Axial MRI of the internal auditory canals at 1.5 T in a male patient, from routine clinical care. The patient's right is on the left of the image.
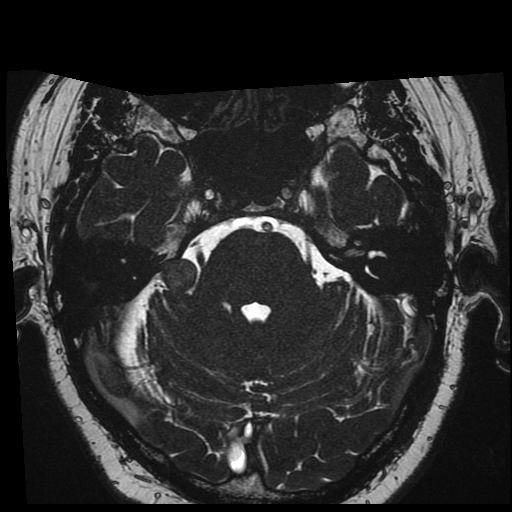
Slice 36 of 64, heavily T2-weighted 3D FIESTA (0.5 mm spacing, numbered from below).
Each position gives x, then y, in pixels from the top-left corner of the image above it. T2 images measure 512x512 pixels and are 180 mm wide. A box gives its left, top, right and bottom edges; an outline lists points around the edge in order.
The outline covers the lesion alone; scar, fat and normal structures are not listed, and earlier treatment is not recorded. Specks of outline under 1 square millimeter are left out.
Right vestibular schwannoma (acoustic neuroma): box {"left": 160, "top": 259, "right": 196, "bottom": 291}. On this slice it is 13 mm along its longest axis and 12 mm across. Compared with the bright fluid it appears gray.
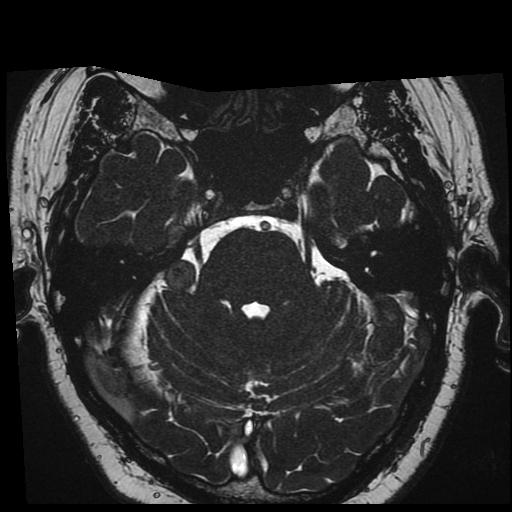
Slice 38 of 64.
Tumor: box {"left": 164, "top": 261, "right": 194, "bottom": 290}. On this slice it is 11 mm along its longest axis and 10 mm across. Its signal is lower than that of CSF on this sequence.
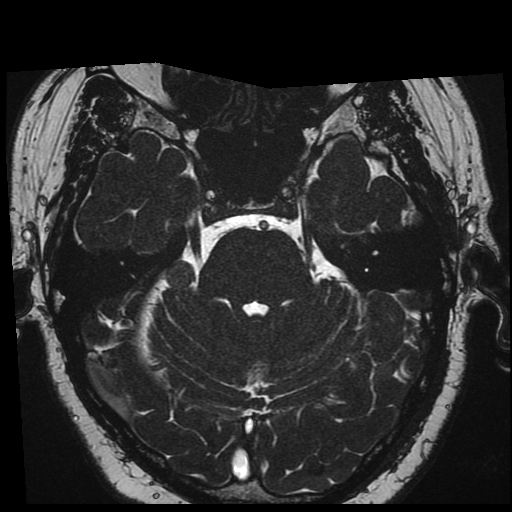
Slice 40 of 64.
Tumor: box {"left": 167, "top": 262, "right": 194, "bottom": 289}. On this slice it is 10 mm along its longest axis and 9.6 mm across.
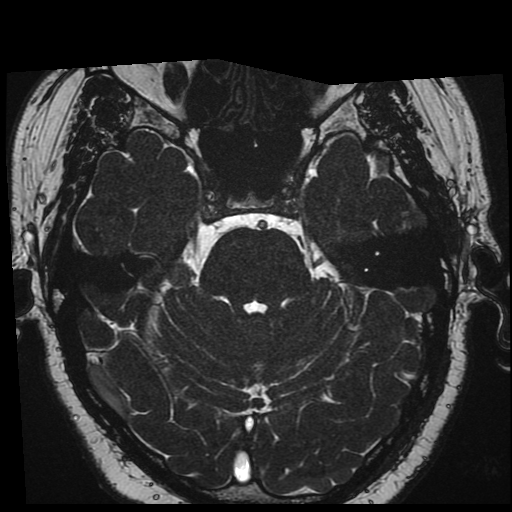
Slice 42 of 64.
Tumor: box {"left": 168, "top": 264, "right": 190, "bottom": 287}. On this slice it is 8.9 mm along its longest axis and 8.3 mm across. It is darker than the cerebrospinal fluid.
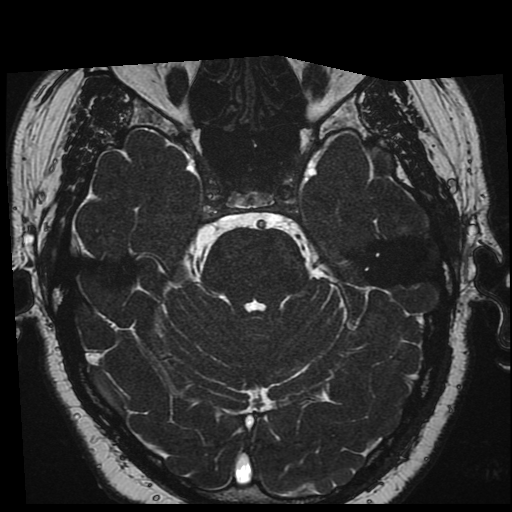
Slice 44 of 64.
Tumor: box {"left": 171, "top": 265, "right": 185, "bottom": 282}. On this slice it is 6.2 mm along its longest axis and 4.9 mm across.
These levels pass through the upper part of a right vestibular schwannoma (acoustic neuroma) that spans 16 mm from bottom to top.